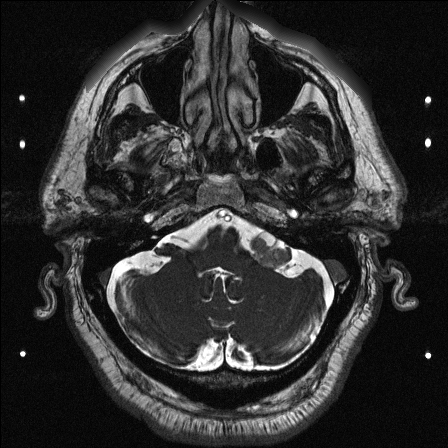
MRI through the posterior fossa, axial plane, 1.5 T. 69-year-old male patient; planning study for stereotactic radiosurgery. Anterior is up and the patient's left is on the viewer's right.
Thin-slice T2-weighted CISS image, slice 23/80 from the bottom; slice spacing 1.5 mm.
FINDINGS:
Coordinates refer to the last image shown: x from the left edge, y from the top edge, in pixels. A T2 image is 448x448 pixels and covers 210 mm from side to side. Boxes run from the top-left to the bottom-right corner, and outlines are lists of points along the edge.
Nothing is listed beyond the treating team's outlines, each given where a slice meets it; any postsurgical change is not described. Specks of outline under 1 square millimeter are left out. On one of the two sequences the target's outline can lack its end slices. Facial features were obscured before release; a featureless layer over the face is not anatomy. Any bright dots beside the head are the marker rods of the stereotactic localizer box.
On the patient's left side there is a vestibular schwannoma: box x1=252, y1=236, x2=289, y2=267. Longest in-plane diameter 19 mm, perpendicular width 12 mm. It is darker than the cerebrospinal fluid.
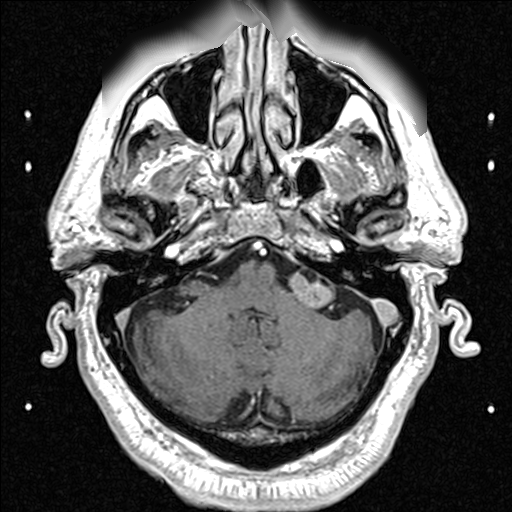
Nearly the same level, contrast-enhanced T1-weighted, slice 29/120.
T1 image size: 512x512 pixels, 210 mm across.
The tumor on this image: box x1=290, y1=272, x2=332, y2=308. Longest in-plane diameter 19 mm, perpendicular width 12 mm. Enhancement is strong and mostly uniform.
Summary:
This level passes through the lower part of the tumor, which is 18 mm tall in all.